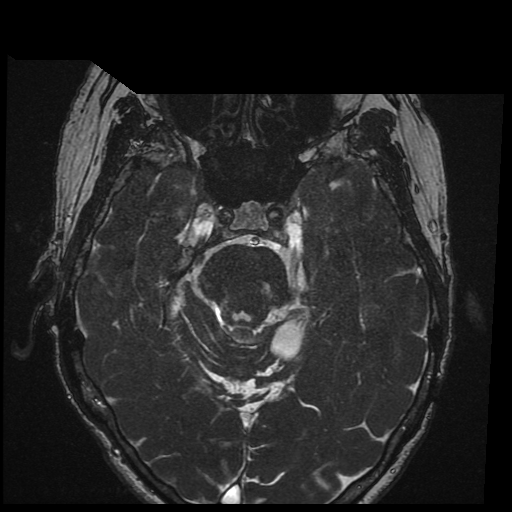
Axial 1.5 T MRI through the temporal bones and posterior fossa of a female patient; standard radiological display.
High-resolution T2-weighted (FIESTA) image, slice 63/72 from the bottom; slice spacing 0.5 mm.
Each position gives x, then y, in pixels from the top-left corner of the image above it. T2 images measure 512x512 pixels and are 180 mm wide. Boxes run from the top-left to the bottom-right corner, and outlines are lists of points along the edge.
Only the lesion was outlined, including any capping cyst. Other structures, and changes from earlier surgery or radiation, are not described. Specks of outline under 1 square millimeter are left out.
Left vestibular schwannoma (acoustic neuroma): outline (x=295, y=318), (x=284, y=322), (x=276, y=330), (x=271, y=341), (x=271, y=350), (x=283, y=358), (x=291, y=358), (x=300, y=348), (x=303, y=327), (x=301, y=326), (x=300, y=321). On this slice it is 15 mm along its longest axis and 10 mm across.
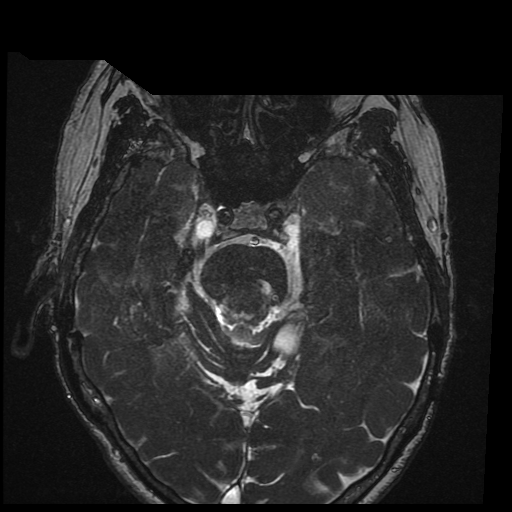
Slice 65 of 72.
Tumor: outline (x=285, y=325), (x=278, y=334), (x=274, y=345), (x=279, y=348), (x=282, y=348), (x=287, y=353), (x=295, y=353), (x=299, y=342), (x=299, y=333), (x=293, y=325). On this slice it is 10 mm along its longest axis and 9.6 mm across.
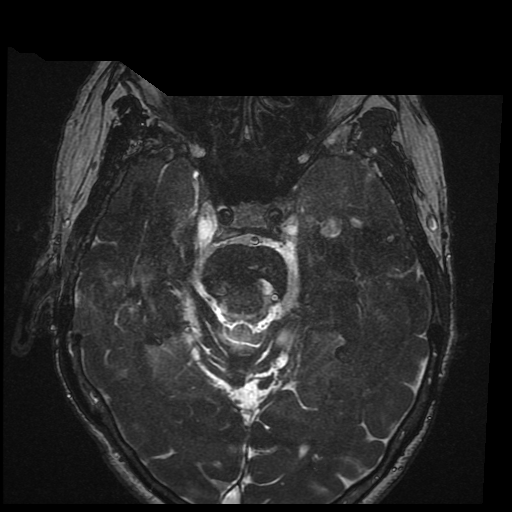
Slice 67 of 72.
Tumor: box x1=278, y1=332, x2=289, y2=343. On this slice it is 4.9 mm along its longest axis and 3.1 mm across. The tumor's outline ends on this slice.
These levels pass through the upper part of a left vestibular schwannoma (acoustic neuroma) that spans 30 mm from bottom to top.